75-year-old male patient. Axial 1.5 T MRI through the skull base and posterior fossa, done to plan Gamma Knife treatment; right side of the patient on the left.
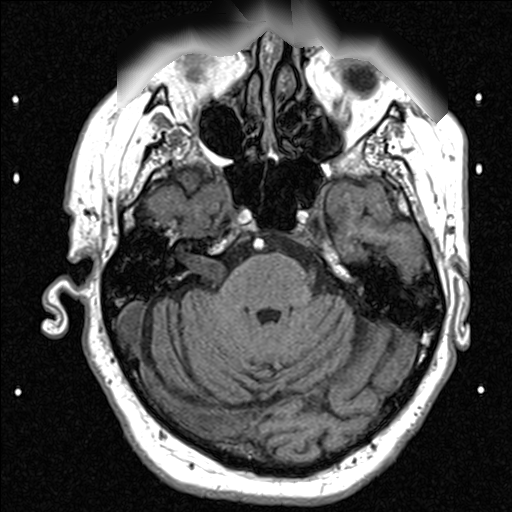
T1-weighted image, slice 36/120 from the bottom; slice spacing 1.5 mm.
FINDINGS:
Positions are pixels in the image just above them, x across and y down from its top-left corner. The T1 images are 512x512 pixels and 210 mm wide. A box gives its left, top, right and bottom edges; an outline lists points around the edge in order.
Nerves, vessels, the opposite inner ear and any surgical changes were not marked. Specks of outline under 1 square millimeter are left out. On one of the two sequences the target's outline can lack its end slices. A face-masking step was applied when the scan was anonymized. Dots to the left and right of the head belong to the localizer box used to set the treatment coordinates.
There is a right-sided vestibular schwannoma (acoustic neuroma), outline (224, 276), (220, 281), (214, 281), (190, 270), (184, 262), (184, 259), (188, 256), (201, 256), (219, 261), (225, 265). On this slice it is 18 mm along its longest axis and 8.6 mm across.
The right cochlea: 2 parts, box [174, 243, 183, 251]; box [183, 243, 187, 249].
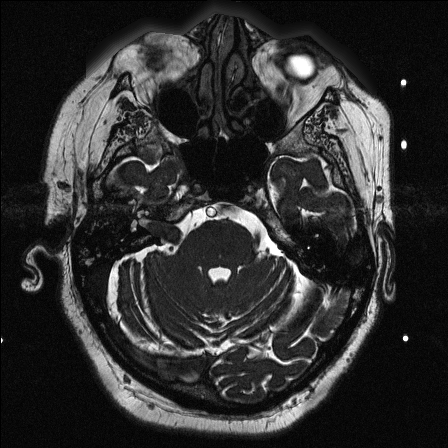
CISS image at about the same level (slice 28 of 80).
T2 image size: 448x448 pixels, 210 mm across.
Tumor: outline (146, 224), (149, 222), (160, 221), (176, 226), (182, 230), (181, 240), (177, 245), (172, 244), (150, 234), (145, 227). On this slice it is 18 mm along its longest axis and 8.8 mm across. It is darker than the cerebrospinal fluid.
The right cochlea: 2 parts, box [137, 211, 144, 217]; box [145, 211, 148, 215].
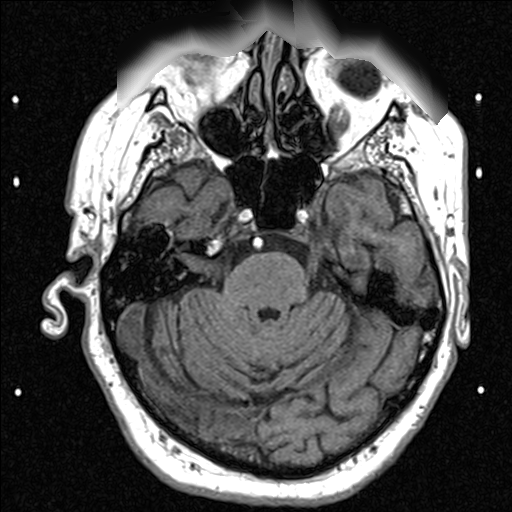
Slice 37 of 120, T1-weighted.
Tumor: outline (220, 272), (216, 277), (212, 278), (205, 273), (197, 273), (191, 270), (186, 265), (186, 260), (191, 257), (203, 258), (216, 261), (220, 266). On this slice it is 15 mm along its longest axis and 7.2 mm across.
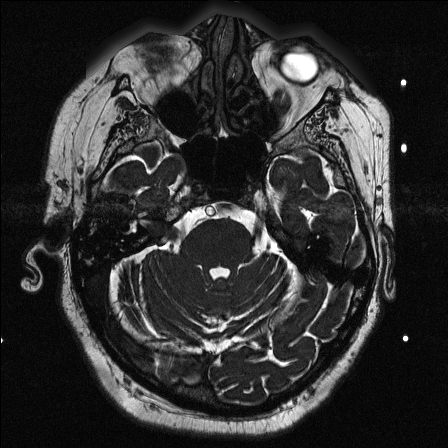
CISS image at about the same level (slice 29 of 80).
Tumor: outline (178, 237), (175, 242), (171, 243), (165, 237), (158, 237), (152, 235), (147, 231), (147, 225), (151, 222), (163, 223), (167, 225), (174, 226), (179, 231). On this slice it is 16 mm along its longest axis and 7.7 mm across. It is darker than the cerebrospinal fluid.
The right cochlea: box [137, 212, 147, 218].
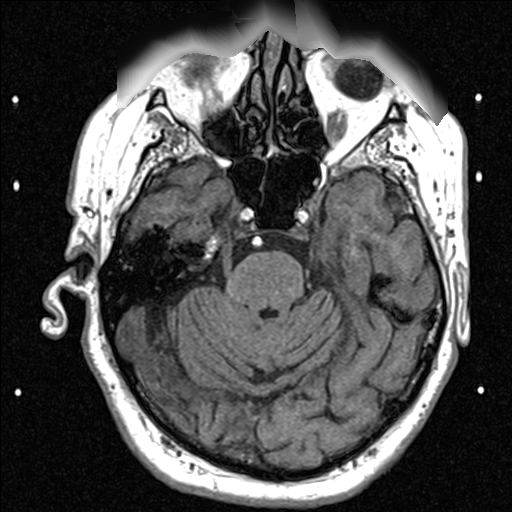
Slice 38 of 120, T1-weighted.
Tumor: box [191, 261, 210, 269]. On this slice it is 7.7 mm along its longest axis and 3.1 mm across.
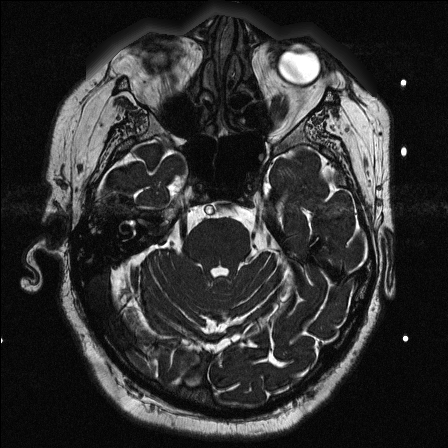
CISS image at about the same level (slice 30 of 80).
Tumor: box [150, 225, 169, 234]. On this slice it is 8.9 mm along its longest axis and 3.6 mm across.
IMPRESSION:
These levels pass through the upper part of the tumor, which is 14 mm tall in all.
At their closest over all slices, the outlines of the tumor and the cochlea are 2.2 mm apart.